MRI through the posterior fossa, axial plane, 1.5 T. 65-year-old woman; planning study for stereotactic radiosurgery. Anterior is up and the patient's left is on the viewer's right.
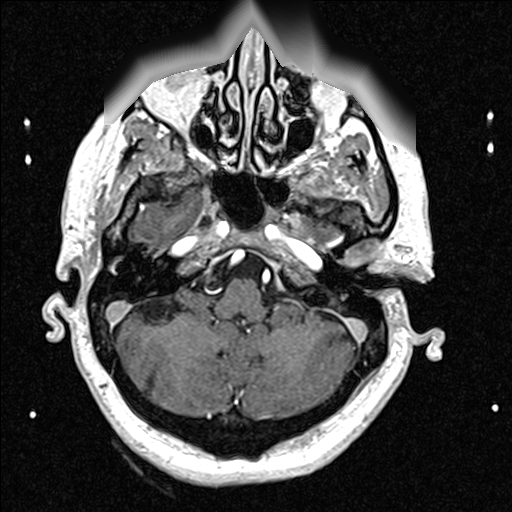
T1-weighted with contrast, slice 26 of 160 (counted upward, 1 mm apart).
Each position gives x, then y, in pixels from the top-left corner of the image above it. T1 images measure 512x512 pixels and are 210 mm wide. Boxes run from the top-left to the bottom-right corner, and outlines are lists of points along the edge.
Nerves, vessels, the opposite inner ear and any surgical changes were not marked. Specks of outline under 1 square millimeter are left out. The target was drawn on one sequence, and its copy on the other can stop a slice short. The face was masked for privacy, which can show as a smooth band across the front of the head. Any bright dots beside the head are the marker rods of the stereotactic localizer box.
Cochlea on the right, box left=156, top=259, right=170, bottom=270.
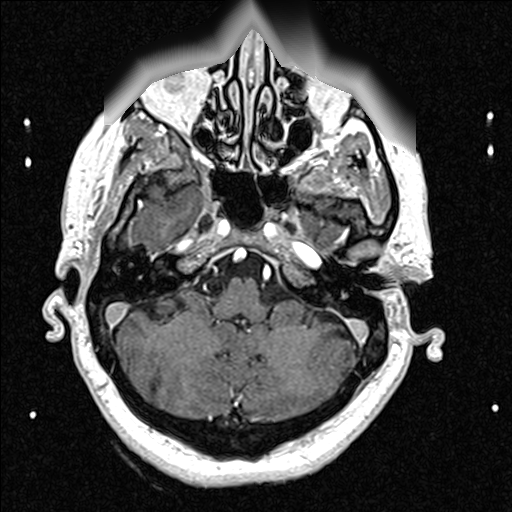
Slice 27 of 160, T1-weighted with contrast.
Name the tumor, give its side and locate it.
Acoustic neuroma (vestibular schwannoma) on the right, box left=183, top=283, right=190, bottom=287. On this slice it is 9.6 mm along its longest axis and 2.5 mm across. This slice clips the lower edge of the tumor.
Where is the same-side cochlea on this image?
Cochlea on the right, box left=154, top=258, right=169, bottom=269.
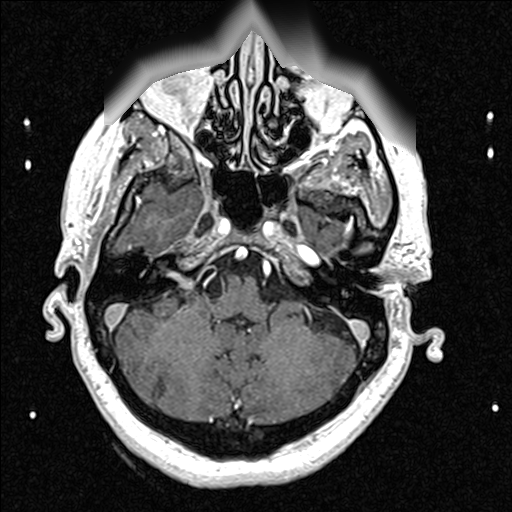
Slice 28 of 160, T1-weighted with contrast.
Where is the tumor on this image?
Schwannoma, outline [193, 288], [191, 290], [180, 287], [179, 282], [171, 277], [167, 276], [167, 274], [170, 271], [175, 272], [180, 274], [184, 278], [191, 279], [194, 281]. On this slice it is 12 mm along its longest axis and 4.8 mm across. It enhances strongly and fairly evenly.
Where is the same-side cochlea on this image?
Cochlea on the right, box left=155, top=259, right=168, bottom=270.
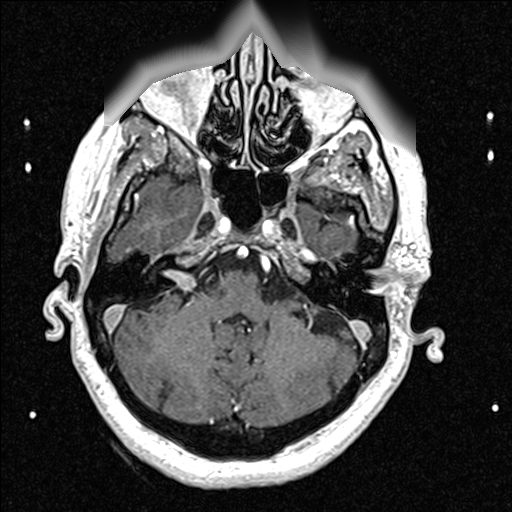
Slice 29 of 160, T1-weighted with contrast.
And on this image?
Schwannoma, outline [196, 286], [188, 292], [184, 291], [179, 287], [179, 286], [176, 282], [165, 276], [164, 274], [164, 271], [170, 270], [181, 272], [188, 274], [194, 278], [197, 284]. On this slice it is 14 mm along its longest axis and 7 mm across.
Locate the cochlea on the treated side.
Cochlea on the right, box left=156, top=262, right=167, bottom=269.
These levels pass through the lower part of a right acoustic neuroma (vestibular schwannoma) that spans 8 mm from bottom to top.
At their closest over all slices, the outlines of the tumor and the cochlea are 1.5 mm apart.